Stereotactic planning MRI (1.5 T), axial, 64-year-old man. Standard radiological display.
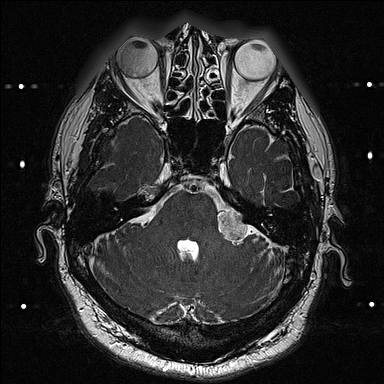
Thin-slice T2-weighted TSE, slice 22 of 40 (counted upward, 1.5 mm apart).
FINDINGS:
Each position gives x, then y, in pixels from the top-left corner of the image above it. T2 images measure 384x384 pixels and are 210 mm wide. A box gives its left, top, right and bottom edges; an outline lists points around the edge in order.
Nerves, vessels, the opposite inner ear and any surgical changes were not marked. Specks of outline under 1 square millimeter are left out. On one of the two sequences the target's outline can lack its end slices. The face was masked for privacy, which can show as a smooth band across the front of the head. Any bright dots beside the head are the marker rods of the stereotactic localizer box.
There is a left-sided vestibular schwannoma, box [218, 210, 247, 242]. On this slice it is 18 mm along its longest axis and 14 mm across.
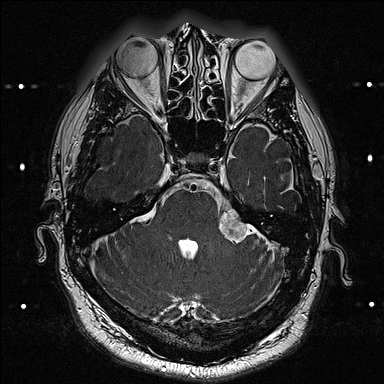
Next slice up, thin-slice T2-weighted TSE (23 of 40).
Tumor: box [219, 211, 246, 241]. On this slice it is 17 mm along its longest axis and 13 mm across.
IMPRESSION:
These levels pass through the upper part of the tumor, which is 16 mm tall in all.